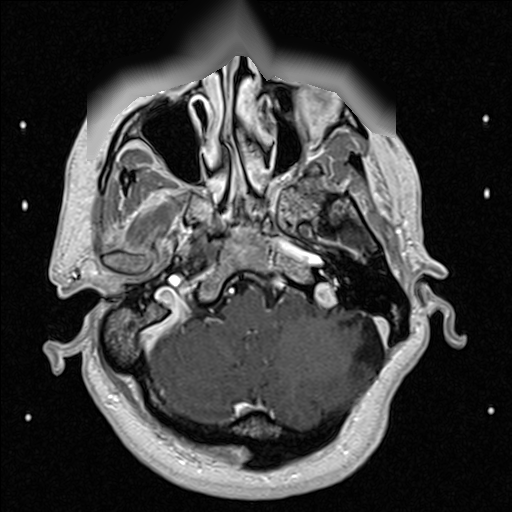
Stereotactic planning MRI (1.5 T), axial, 62-year-old female patient. Standard radiological display.
T1-weighted with contrast image, slice 36/120 from the bottom; slice spacing 1.5 mm.
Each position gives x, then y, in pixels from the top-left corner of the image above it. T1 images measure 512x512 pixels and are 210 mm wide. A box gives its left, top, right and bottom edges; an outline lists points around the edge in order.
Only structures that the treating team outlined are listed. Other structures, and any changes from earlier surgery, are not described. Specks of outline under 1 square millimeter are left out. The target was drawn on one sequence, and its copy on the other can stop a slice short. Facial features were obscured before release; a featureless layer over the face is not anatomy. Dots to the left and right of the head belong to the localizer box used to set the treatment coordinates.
Left vestibular schwannoma: box {"x1": 315, "y1": 282, "x2": 337, "y2": 308}. Longest in-plane diameter 11 mm, perpendicular width 9.6 mm. It is bright after contrast.
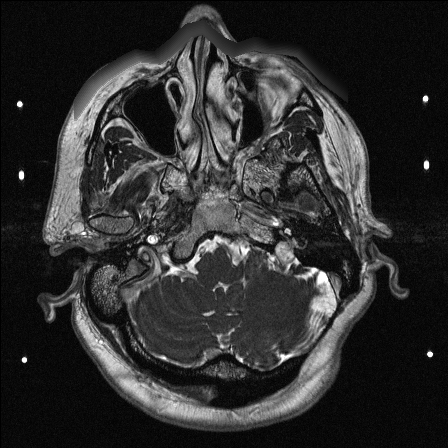
The matching high-resolution T2-weighted (CISS) slice (21 of 80).
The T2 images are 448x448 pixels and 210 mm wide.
The tumor on this image: box {"x1": 275, "y1": 241, "x2": 295, "y2": 264}. Longest in-plane diameter 11 mm, perpendicular width 10 mm.
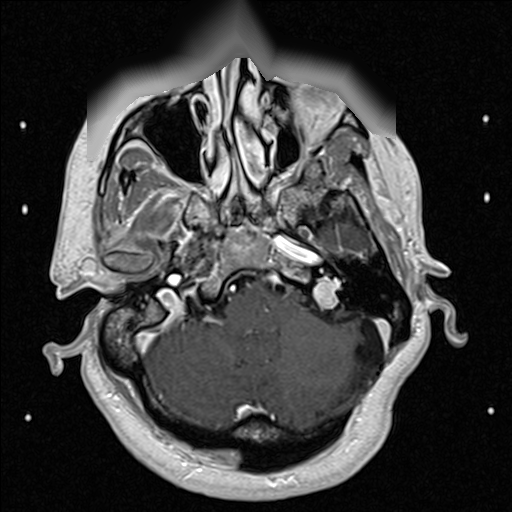
Next slice up, T1-weighted with contrast (37 of 120).
The tumor on this image: box {"x1": 313, "y1": 276, "x2": 340, "y2": 309}. Longest in-plane diameter 14 mm, perpendicular width 12 mm. It enhances strongly and fairly evenly.
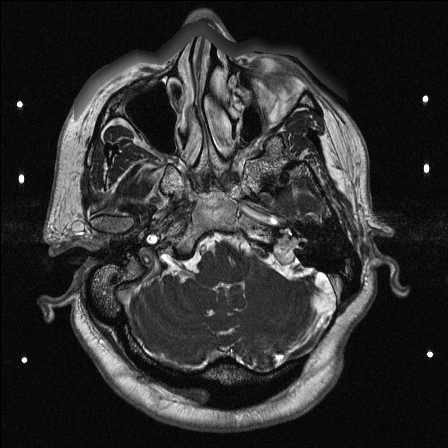
The matching high-resolution T2-weighted (CISS) slice (22 of 80).
The tumor on this image: box {"x1": 274, "y1": 237, "x2": 297, "y2": 265}. Longest in-plane diameter 14 mm, perpendicular width 12 mm.
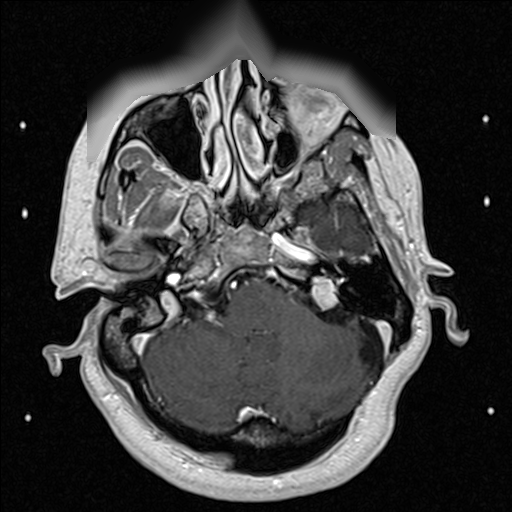
Next slice up, T1-weighted with contrast (38 of 120).
The tumor on this image: box {"x1": 312, "y1": 276, "x2": 338, "y2": 309}. Longest in-plane diameter 14 mm, perpendicular width 9.8 mm. It enhances strongly and fairly evenly.
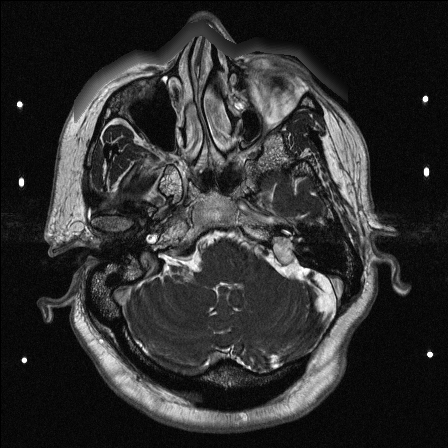
The matching high-resolution T2-weighted (CISS) slice (23 of 80).
The tumor on this image: box {"x1": 272, "y1": 237, "x2": 295, "y2": 265}. Longest in-plane diameter 14 mm, perpendicular width 9.9 mm.
These levels pass through the middle part of the tumor, which is 12 mm tall in all.